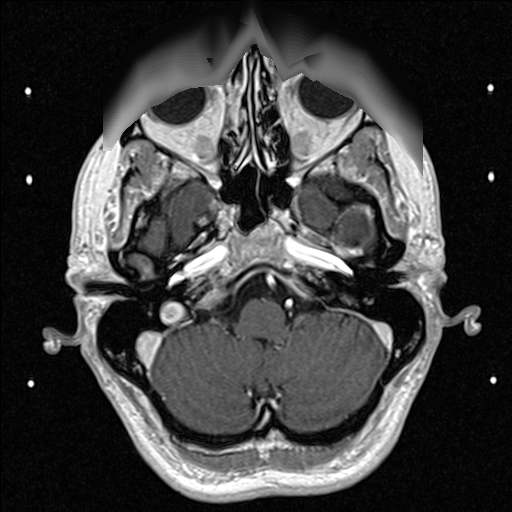
53-year-old man. Axial 1.5 T MRI through the skull base and posterior fossa, done to plan Gamma Knife treatment; right side of the patient on the left.
Contrast-enhanced T1-weighted image, slice 31/120 from the bottom; slice spacing 1.5 mm.
FINDINGS:
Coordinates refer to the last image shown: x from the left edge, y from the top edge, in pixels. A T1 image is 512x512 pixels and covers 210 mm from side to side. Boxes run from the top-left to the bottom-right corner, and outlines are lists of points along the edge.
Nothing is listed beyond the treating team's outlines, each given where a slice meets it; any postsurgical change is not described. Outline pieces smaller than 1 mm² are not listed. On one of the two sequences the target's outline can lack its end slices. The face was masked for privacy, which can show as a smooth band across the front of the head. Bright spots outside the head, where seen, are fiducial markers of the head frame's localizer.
Cochlea on the left, box left=345, top=281, right=351, bottom=284.
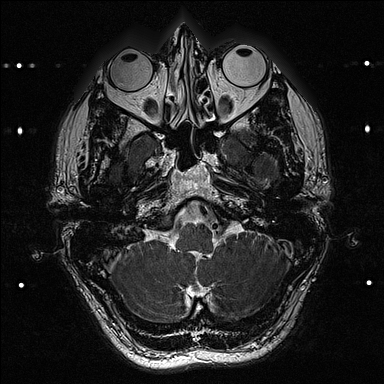
High-resolution T2-weighted image at about the same level (slice 20 of 40).
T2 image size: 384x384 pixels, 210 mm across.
Cochlea on the left, box left=257, top=208, right=261, bottom=210.
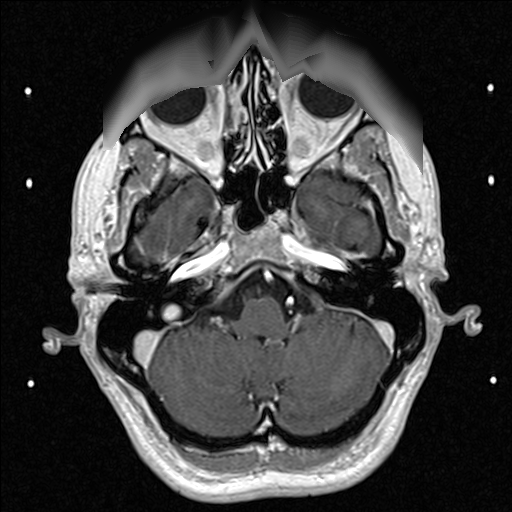
Next slice up, contrast-enhanced T1-weighted (32 of 120).
On the patient's left side there is a vestibular schwannoma: box left=315, top=298, right=320, bottom=305. On this slice it is 3.3 mm along its longest axis and 2.3 mm across. This slice clips the lower edge of the tumor.
Cochlea on the left, 2 parts, box left=343, top=282, right=356, bottom=287; box left=341, top=277, right=354, bottom=283.
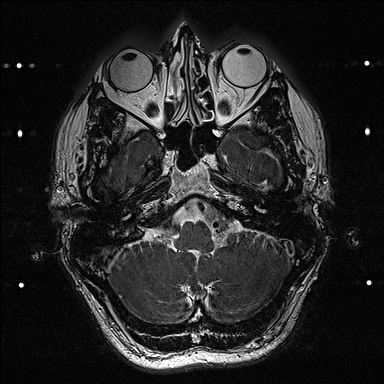
High-resolution T2-weighted image at about the same level (slice 21 of 40).
Cochlea on the left, box left=254, top=205, right=267, bottom=213.
IMPRESSION:
These levels pass through the lower part of the tumor, which is 14 mm tall in all.
The shortest distance from the tumor to the cochlea, over all slices, is 1.6 mm.